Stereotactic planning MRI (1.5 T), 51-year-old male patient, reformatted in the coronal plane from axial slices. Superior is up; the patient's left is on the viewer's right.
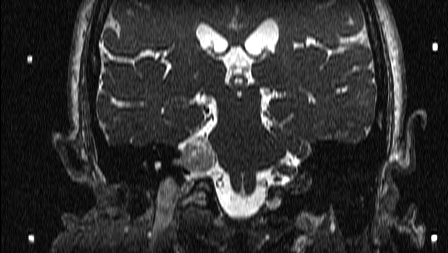
High-resolution T2-weighted (CISS), coronal plane 1 of 3, front to back.
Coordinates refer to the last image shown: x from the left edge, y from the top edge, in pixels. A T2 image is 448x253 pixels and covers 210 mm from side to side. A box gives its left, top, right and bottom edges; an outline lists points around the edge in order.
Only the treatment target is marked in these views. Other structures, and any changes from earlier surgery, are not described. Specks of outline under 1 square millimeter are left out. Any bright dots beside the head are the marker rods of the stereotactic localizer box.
Acoustic neuroma (vestibular schwannoma) on the right, box {"left": 174, "top": 137, "right": 215, "bottom": 172}. It measures 19 mm from side to side and 16 mm from top to bottom in this plane. Its signal is lower than that of CSF on this sequence.
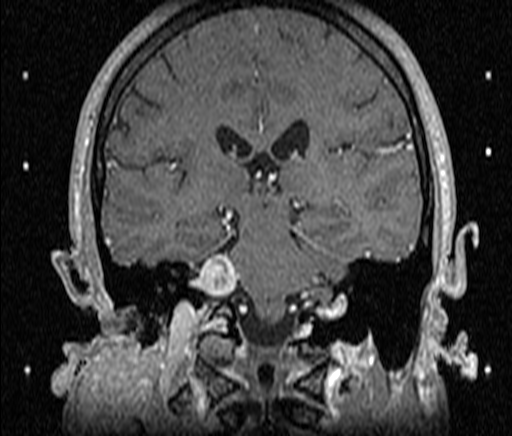
The same plane, contrast-enhanced T1-weighted.
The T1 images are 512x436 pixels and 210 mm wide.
The tumor on this image: box {"left": 190, "top": 255, "right": 237, "bottom": 295}. It measures 19 mm from side to side and 16 mm from top to bottom in this plane. It enhances and is brighter than brain.
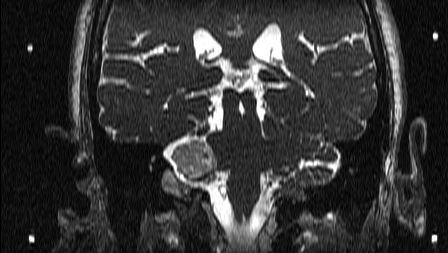
High-resolution T2-weighted (CISS), coronal plane 2 of 3, front to back.
The tumor on this image: box {"left": 172, "top": 140, "right": 216, "bottom": 175}. It measures 21 mm from side to side and 16 mm from top to bottom in this plane.
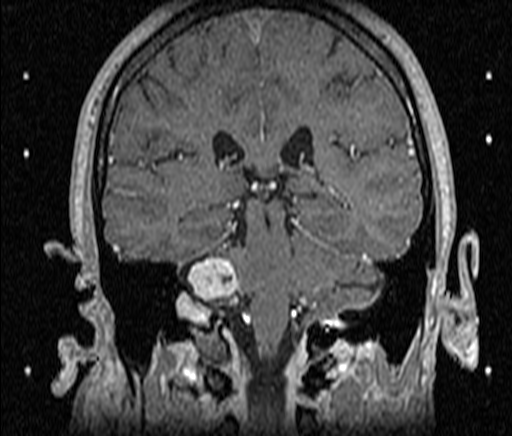
The same plane, contrast-enhanced T1-weighted.
The tumor on this image: box {"left": 188, "top": 258, "right": 239, "bottom": 299}. It measures 21 mm from side to side and 17 mm from top to bottom in this plane.
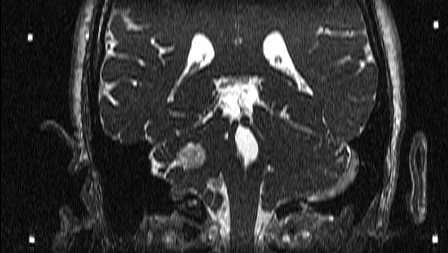
High-resolution T2-weighted (CISS), coronal plane 3 of 3, front to back.
The tumor on this image: box {"left": 176, "top": 143, "right": 206, "bottom": 170}. It measures 14 mm from side to side and 13 mm from top to bottom in this plane.
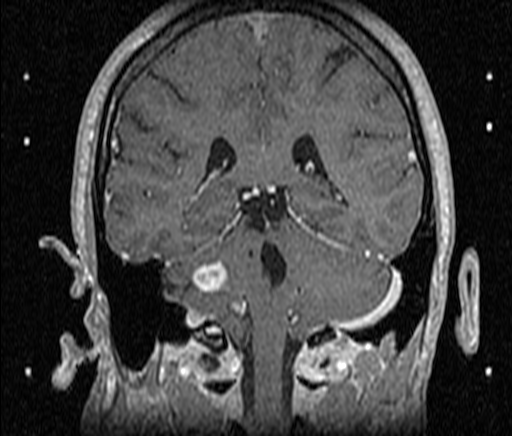
The same plane, contrast-enhanced T1-weighted.
The tumor on this image: box {"left": 193, "top": 262, "right": 227, "bottom": 292}. It measures 14 mm from side to side and 12 mm from top to bottom in this plane. It is bright after contrast.
Overall extent on T1: 22 mm transverse, 23 mm anteroposterior, 18 mm craniocaudal. Volume 4.0 cm³.